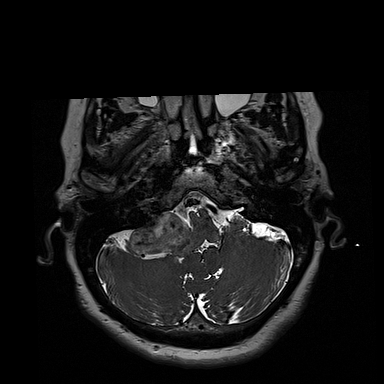
Axial MRI of the internal auditory canals at 3 T in a woman, from routine clinical care. The patient's right is on the left of the image.
Heavily T2-weighted, slice 29 of 88 (counted upward, 0.5 mm apart).
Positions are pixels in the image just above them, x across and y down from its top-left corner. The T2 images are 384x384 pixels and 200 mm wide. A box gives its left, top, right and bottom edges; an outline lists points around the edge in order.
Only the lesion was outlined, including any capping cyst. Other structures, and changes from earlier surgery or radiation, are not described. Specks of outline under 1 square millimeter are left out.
On the patient's right side there is a vestibular schwannoma: outline (x=144, y=205), (x=141, y=212), (x=147, y=213), (x=150, y=221), (x=138, y=227), (x=132, y=234), (x=130, y=239), (x=131, y=249), (x=139, y=254), (x=178, y=252), (x=189, y=240), (x=189, y=224), (x=171, y=211), (x=165, y=211), (x=160, y=216), (x=155, y=216). Longest in-plane diameter 33 mm, perpendicular width 29 mm. Compared with the bright fluid it appears gray.
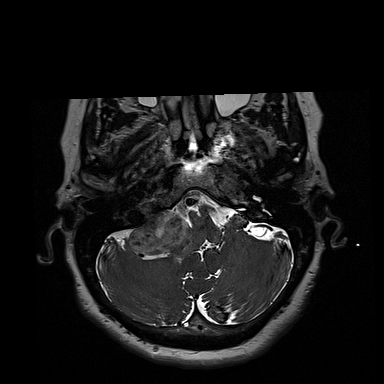
Slice 31 of 88, 1 mm higher.
The tumor on this image: outline (x=143, y=206), (x=141, y=211), (x=146, y=218), (x=146, y=223), (x=133, y=229), (x=129, y=234), (x=128, y=247), (x=135, y=254), (x=143, y=255), (x=165, y=253), (x=182, y=255), (x=185, y=248), (x=193, y=242), (x=192, y=228), (x=182, y=216), (x=171, y=210), (x=152, y=214), (x=149, y=204). Longest in-plane diameter 35 mm, perpendicular width 30 mm.
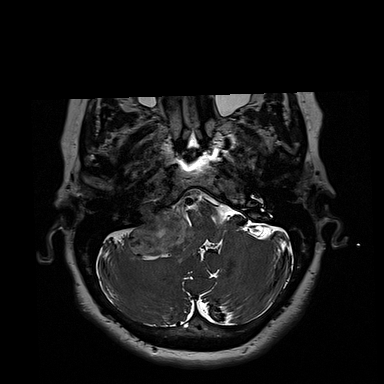
Slice 33 of 88, 1 mm higher.
The tumor on this image: outline (x=129, y=248), (x=134, y=253), (x=142, y=255), (x=177, y=253), (x=194, y=241), (x=196, y=230), (x=194, y=227), (x=188, y=226), (x=182, y=216), (x=173, y=210), (x=165, y=208), (x=155, y=212), (x=153, y=205), (x=145, y=204), (x=141, y=207), (x=143, y=226), (x=131, y=232). Longest in-plane diameter 36 mm, perpendicular width 29 mm.
These levels pass through the lower part of a right vestibular schwannoma that spans 34 mm from bottom to top.